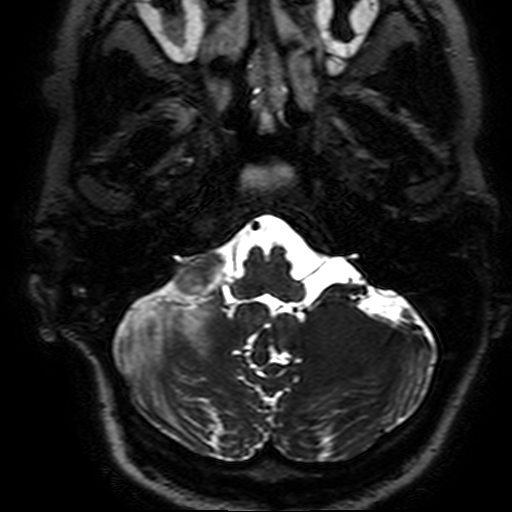
Routine clinical MRI of the inner ear region (axial, 3 T), woman; right side of the patient on the left. The slices are somewhat oblique; heights and depths follow the stack.
Heavily T2-weighted, slice 31 of 76 (counted upward, 0.5 mm apart).
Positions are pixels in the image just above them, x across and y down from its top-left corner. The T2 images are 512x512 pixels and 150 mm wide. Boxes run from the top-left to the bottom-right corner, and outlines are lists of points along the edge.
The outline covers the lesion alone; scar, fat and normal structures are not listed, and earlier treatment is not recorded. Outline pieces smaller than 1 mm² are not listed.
Right acoustic neuroma (vestibular schwannoma): outline (225 256), (220 252), (213 252), (194 257), (186 263), (176 279), (178 289), (183 293), (198 295), (204 291), (214 281), (217 270), (225 265). Longest in-plane diameter 17 mm, perpendicular width 9.8 mm. It is darker than the cerebrospinal fluid.
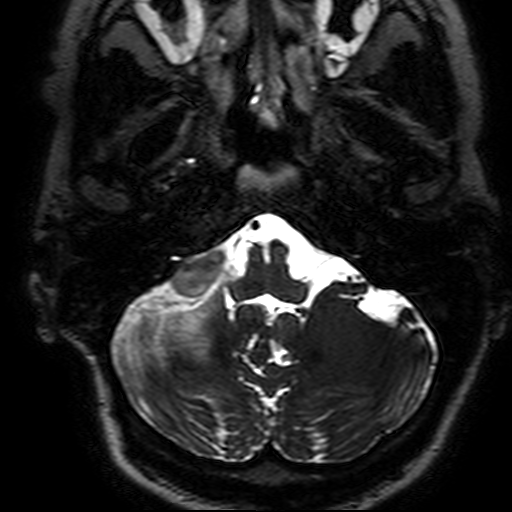
Slice 33 of 76.
Schwannoma, outline (225 251), (221 248), (213 249), (196 260), (182 264), (172 277), (171 284), (174 290), (181 296), (189 299), (197 299), (206 294), (213 287), (222 271), (225 261). Longest in-plane diameter 19 mm, perpendicular width 11 mm.
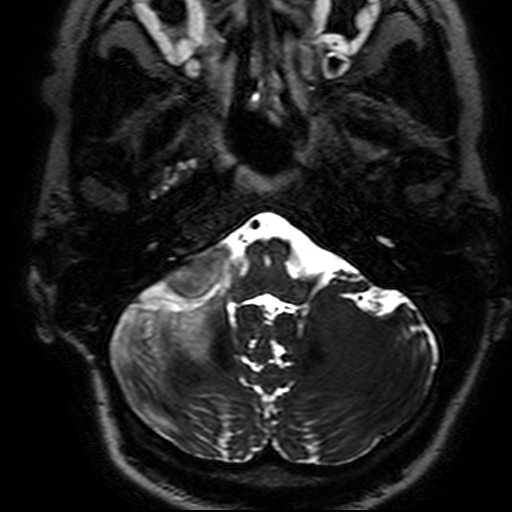
Slice 35 of 76.
Schwannoma, outline (229 246), (214 246), (199 255), (185 259), (168 275), (167 284), (184 299), (196 299), (205 295), (217 285), (222 277), (223 265), (231 255). Longest in-plane diameter 22 mm, perpendicular width 12 mm.
These levels pass through the lower part of a right acoustic neuroma (vestibular schwannoma) that spans 18 mm from bottom to top.